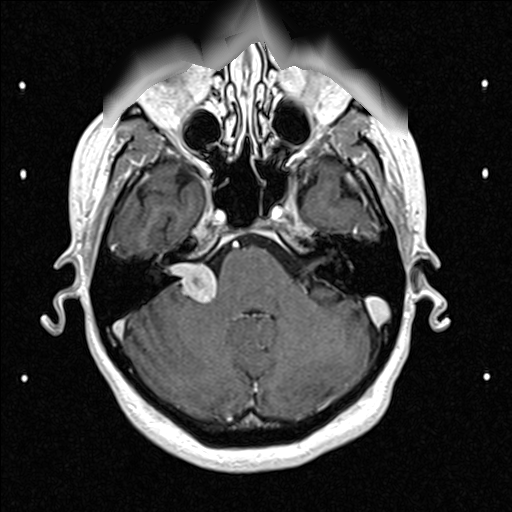
Axial MRI of the head at 1.5 T in a 48-year-old woman, acquired for Gamma Knife radiosurgery planning. The patient's right is on the left of the image.
Contrast-enhanced T1-weighted 3D gradient-echo, slice 35 of 120 (counted upward, 1.5 mm apart).
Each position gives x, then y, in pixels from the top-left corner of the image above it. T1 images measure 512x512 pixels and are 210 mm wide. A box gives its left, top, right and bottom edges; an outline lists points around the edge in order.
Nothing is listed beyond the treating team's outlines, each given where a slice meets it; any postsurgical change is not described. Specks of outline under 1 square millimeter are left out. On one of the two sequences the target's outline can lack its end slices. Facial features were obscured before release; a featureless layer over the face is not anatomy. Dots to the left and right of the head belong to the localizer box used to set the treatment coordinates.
On the patient's right side there is an acoustic neuroma (vestibular schwannoma): outline (172,266), (183,263), (203,264), (213,273), (218,285), (216,296), (213,301), (206,304), (202,304), (189,296), (183,295), (181,292), (181,277), (172,274). It measures 22 x 16 mm on this slice (longest diameter and the width at right angles to it). It is bright after contrast.
Cochlea on the right, box (x1=160 y1=259 x2=169 y2=266).
Largest axial size 22 x 16 mm, craniocaudal extent 14 mm, volume 2.0 cm³ (from the T1 outlines on all slices).
At their closest over all slices, the outlines of the tumor and the cochlea are 1.9 mm apart.